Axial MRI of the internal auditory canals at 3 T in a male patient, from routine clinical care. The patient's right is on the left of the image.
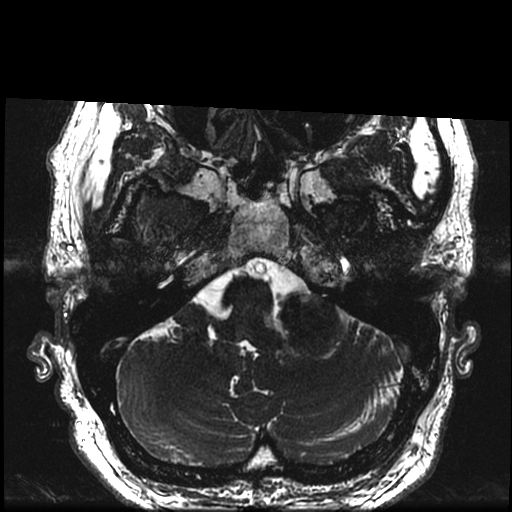
Slice 25 of 72, high-resolution T2-weighted (FIESTA) (0.5 mm spacing, numbered from below).
FINDINGS:
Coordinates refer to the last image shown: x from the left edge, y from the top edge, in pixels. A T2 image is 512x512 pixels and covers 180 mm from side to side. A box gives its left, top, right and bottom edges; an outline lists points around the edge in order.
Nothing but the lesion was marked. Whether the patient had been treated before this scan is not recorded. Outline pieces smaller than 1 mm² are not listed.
Vestibular schwannoma (acoustic neuroma) on the left, outline (284 294), (278 320), (286 332), (292 350), (305 355), (326 355), (342 333), (340 315), (335 307), (320 297), (304 300), (297 292). Longest in-plane diameter 26 mm, perpendicular width 21 mm. Its signal is lower than that of CSF on this sequence.
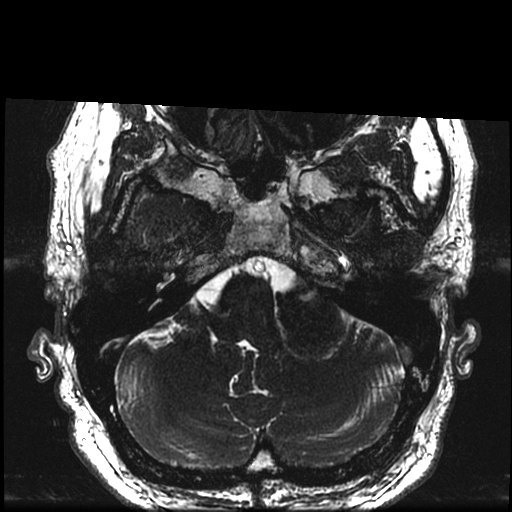
1 mm higher: slice 27/72.
The tumor on this image: outline (277 292), (277 313), (287 346), (292 353), (309 357), (323 356), (342 338), (346 328), (341 309), (326 297), (317 296), (304 301), (303 297), (310 290), (304 286), (298 286), (289 292). Longest in-plane diameter 28 mm, perpendicular width 23 mm.
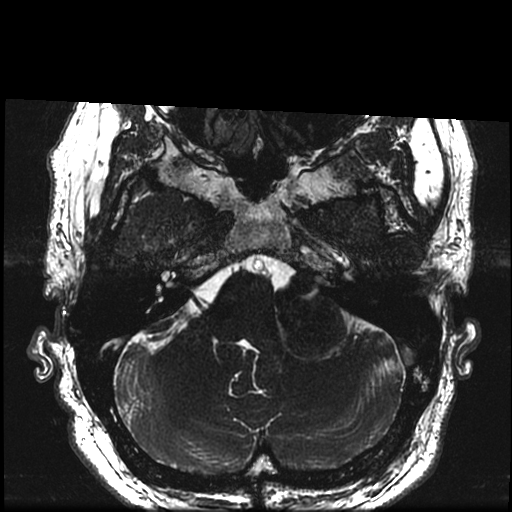
1 mm higher: slice 29/72.
The tumor on this image: outline (300 271), (287 288), (281 288), (275 293), (275 301), (287 349), (298 358), (309 359), (324 355), (341 342), (347 326), (334 301), (309 296), (316 288), (316 277), (311 272). Longest in-plane diameter 31 mm, perpendicular width 24 mm.
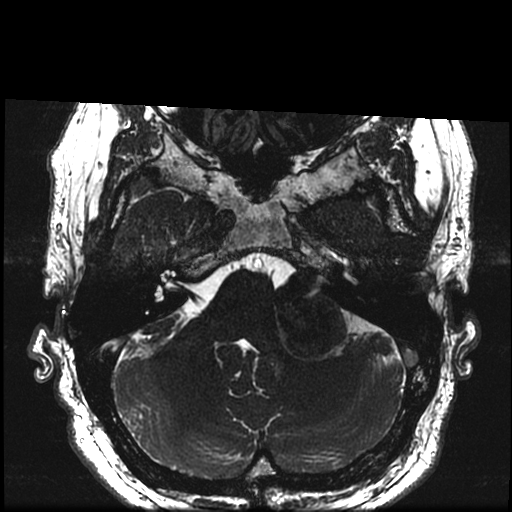
1 mm higher: slice 31/72.
The tumor on this image: outline (304 268), (291 274), (275 293), (285 346), (293 354), (303 357), (322 356), (343 342), (347 328), (340 305), (335 299), (307 297), (316 284), (317 271). Longest in-plane diameter 32 mm, perpendicular width 23 mm. Compared with the bright fluid it appears gray.
Impression:
These levels pass through the lower part of a left vestibular schwannoma (acoustic neuroma) that spans 28 mm from bottom to top.